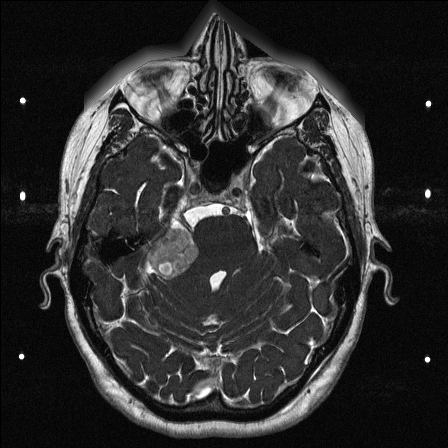
Stereotactic planning MRI (1.5 T), axial, 64-year-old woman. Standard radiological display.
Thin-slice T2-weighted CISS, slice 36 of 80 (counted upward, 1.5 mm apart).
Findings:
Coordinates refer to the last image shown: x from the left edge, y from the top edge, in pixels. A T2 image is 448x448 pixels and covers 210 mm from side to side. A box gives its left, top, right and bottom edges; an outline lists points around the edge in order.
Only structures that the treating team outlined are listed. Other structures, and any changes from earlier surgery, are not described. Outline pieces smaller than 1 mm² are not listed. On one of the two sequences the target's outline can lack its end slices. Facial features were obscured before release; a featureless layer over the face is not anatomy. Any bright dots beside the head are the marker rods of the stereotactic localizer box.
Vestibular schwannoma on the right, outline (199,250), (197,256), (187,268), (170,279), (159,274), (150,263), (152,251), (165,234), (170,230), (181,230), (188,232). On this slice it is 24 mm along its longest axis and 21 mm across. Its signal is lower than that of CSF on this sequence.
IMPRESSION:
This level passes through the upper part of the tumor, which is 22 mm tall in all.